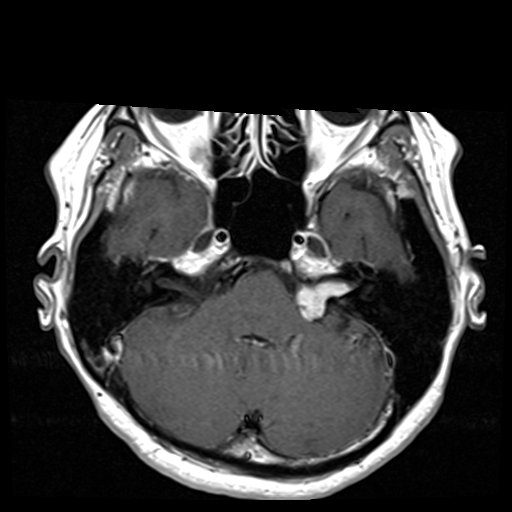
Axial 1.5 T MRI through the temporal bones and posterior fossa of a female patient; standard radiological display.
Contrast-enhanced T1-weighted image, slice 7/15 from the bottom; slice spacing 3.5 mm.
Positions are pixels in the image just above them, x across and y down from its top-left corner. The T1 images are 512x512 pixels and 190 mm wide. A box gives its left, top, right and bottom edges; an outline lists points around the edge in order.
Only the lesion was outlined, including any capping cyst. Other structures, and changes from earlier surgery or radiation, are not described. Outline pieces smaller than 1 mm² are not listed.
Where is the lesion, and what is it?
Left vestibular schwannoma: box [296, 281, 354, 322]. Longest in-plane diameter 23 mm, perpendicular width 14 mm. The lesion enhances. The tumor's outline begins on this slice and continues upward.
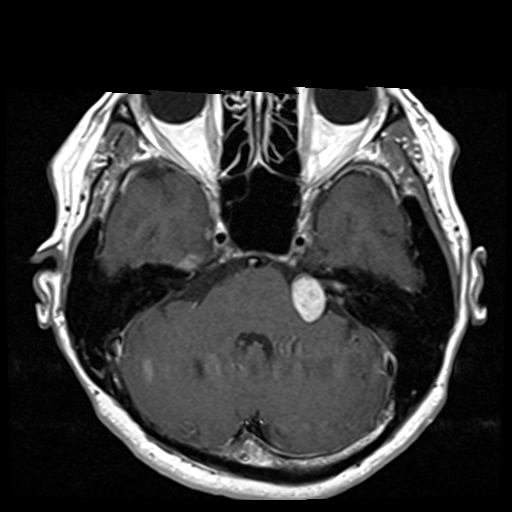
3.5 mm higher: slice 8/15.
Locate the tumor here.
Schwannoma, outline (302, 273), (293, 280), (290, 288), (290, 300), (300, 320), (303, 322), (311, 322), (318, 319), (324, 310), (326, 302), (324, 290), (326, 288), (342, 292), (345, 291), (346, 287), (336, 281), (323, 281). Longest in-plane diameter 21 mm, perpendicular width 18 mm. It is bright after contrast.
The tumor is at its widest on slice 7: 23 x 14 mm. Over all slices it is 14 mm tall, with a volume of 2.2 cm³.